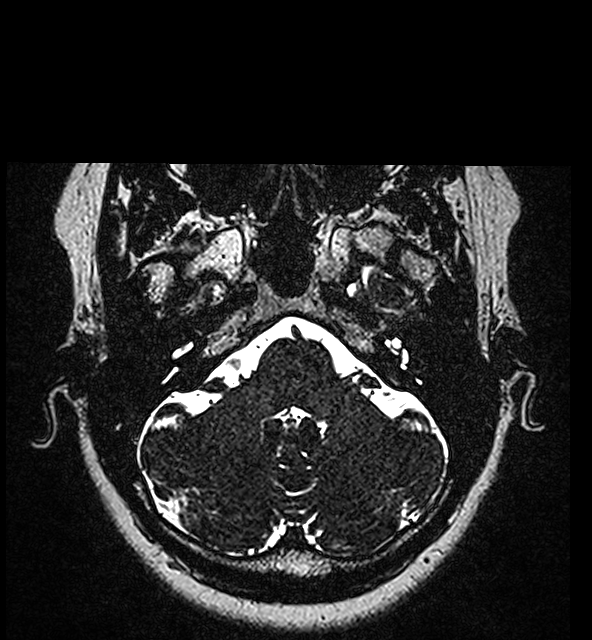
Axial 1.5 T MRI through the temporal bones and posterior fossa of a female patient; standard radiological display.
Slice 29 of 72, heavily T2-weighted (0.6 mm spacing, numbered from below).
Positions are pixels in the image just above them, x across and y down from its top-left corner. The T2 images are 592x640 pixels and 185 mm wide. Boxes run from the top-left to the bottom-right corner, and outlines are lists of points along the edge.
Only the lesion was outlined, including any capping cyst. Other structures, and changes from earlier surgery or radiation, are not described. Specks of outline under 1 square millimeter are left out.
Right vestibular schwannoma: box [232, 360, 240, 367]. It measures 3.1 x 2.7 mm on this slice (longest diameter and the width at right angles to it). The tumor's outline begins on this slice and continues upward.
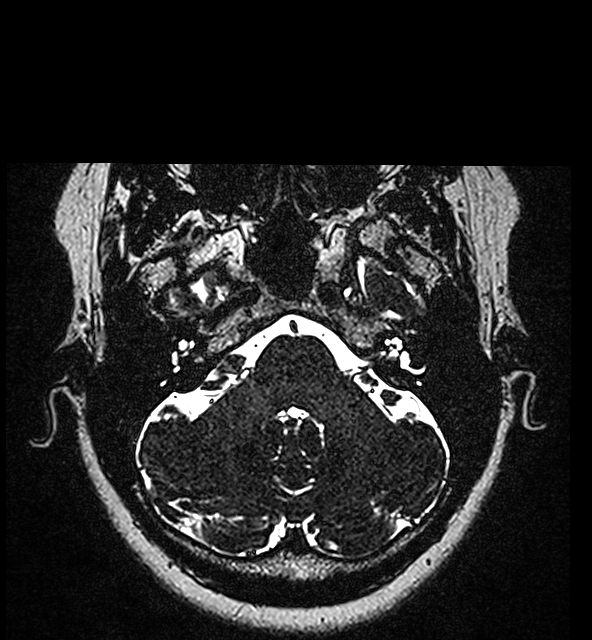
Slice 31 of 72.
Schwannoma, box [218, 355, 245, 374]. It measures 9.5 x 6.7 mm on this slice (longest diameter and the width at right angles to it). It is darker than the cerebrospinal fluid.
These levels pass through the lower part of the tumor, which is 12 mm tall in all.